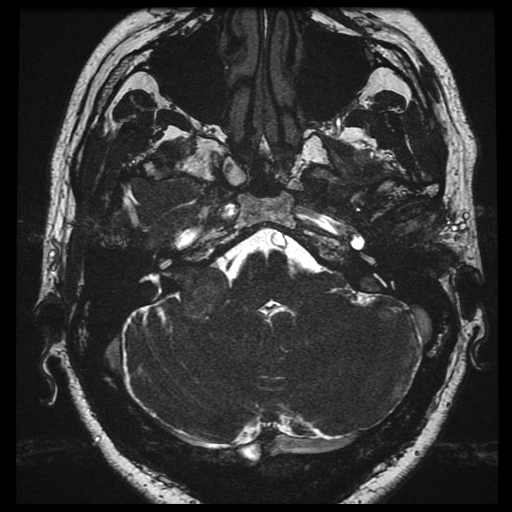
Axial 1.5 T MRI through the temporal bones and posterior fossa of a man; standard radiological display.
Heavily T2-weighted 3D FIESTA image, slice 30/64 from the bottom; slice spacing 0.5 mm.
FINDINGS:
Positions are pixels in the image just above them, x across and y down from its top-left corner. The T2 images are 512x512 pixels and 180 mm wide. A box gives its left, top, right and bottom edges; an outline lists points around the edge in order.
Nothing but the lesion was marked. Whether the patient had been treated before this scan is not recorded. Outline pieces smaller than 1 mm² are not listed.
Right vestibular schwannoma: box {"x1": 171, "y1": 266, "x2": 229, "y2": 317}. It measures 21 x 20 mm on this slice (longest diameter and the width at right angles to it). Compared with the bright fluid it appears gray.
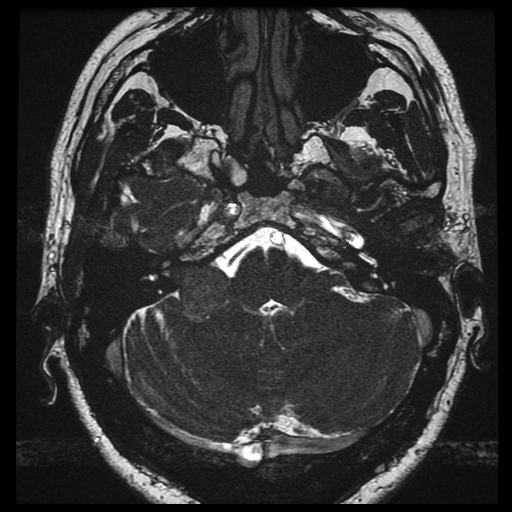
Slice 32 of 64.
The tumor on this image: box {"x1": 171, "y1": 264, "x2": 231, "y2": 318}. It measures 24 x 20 mm on this slice (longest diameter and the width at right angles to it). It is darker than the cerebrospinal fluid.
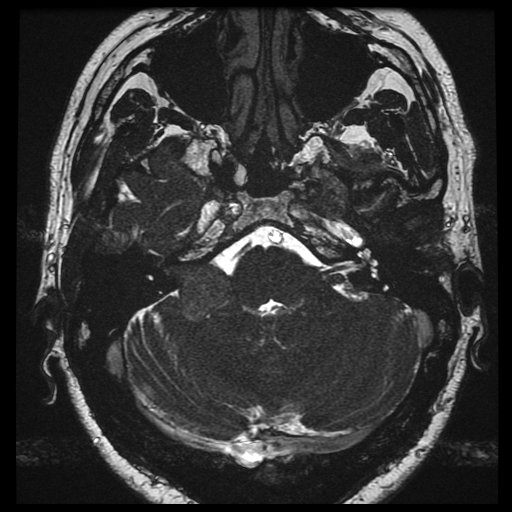
Slice 34 of 64.
The tumor on this image: box {"x1": 163, "y1": 263, "x2": 235, "y2": 322}. It measures 27 x 22 mm on this slice (longest diameter and the width at right angles to it).
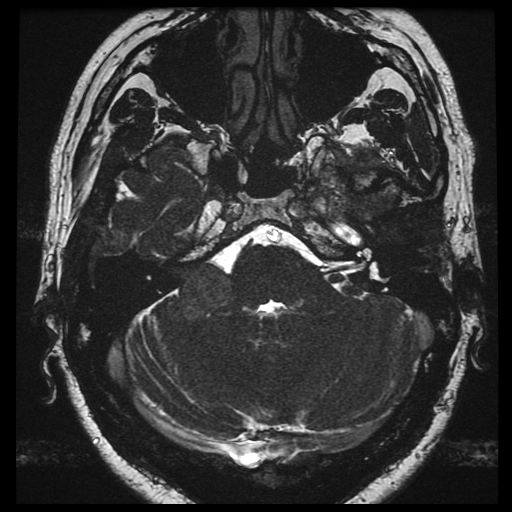
Slice 36 of 64.
The tumor on this image: box {"x1": 163, "y1": 263, "x2": 235, "y2": 324}. It measures 28 x 22 mm on this slice (longest diameter and the width at right angles to it). Its signal is lower than that of CSF on this sequence.
IMPRESSION:
These levels pass through the middle part of a right vestibular schwannoma that spans 20 mm from bottom to top.